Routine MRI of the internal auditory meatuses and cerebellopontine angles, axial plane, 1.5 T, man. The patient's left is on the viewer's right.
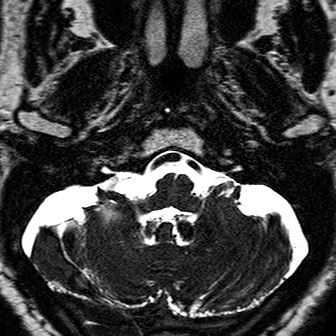
Heavily T2-weighted, slice 11 of 50 (counted upward, 0.7 mm apart).
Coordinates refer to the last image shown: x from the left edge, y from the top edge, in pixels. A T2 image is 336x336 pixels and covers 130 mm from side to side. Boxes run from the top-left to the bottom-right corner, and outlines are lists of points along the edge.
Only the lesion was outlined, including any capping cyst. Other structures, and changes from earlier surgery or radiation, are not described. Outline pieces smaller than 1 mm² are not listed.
Vestibular schwannoma (acoustic neuroma) on the right, box {"x1": 107, "y1": 177, "x2": 121, "y2": 191}. Longest in-plane diameter 6 mm, perpendicular width 5.2 mm.
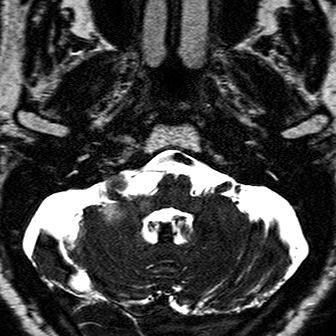
Slice 13 of 50.
The tumor on this image: box {"x1": 106, "y1": 173, "x2": 128, "y2": 200}. Longest in-plane diameter 12 mm, perpendicular width 8.4 mm. Compared with the bright fluid it appears gray.
These levels pass through the lower part of the tumor, which is 18 mm tall in all.